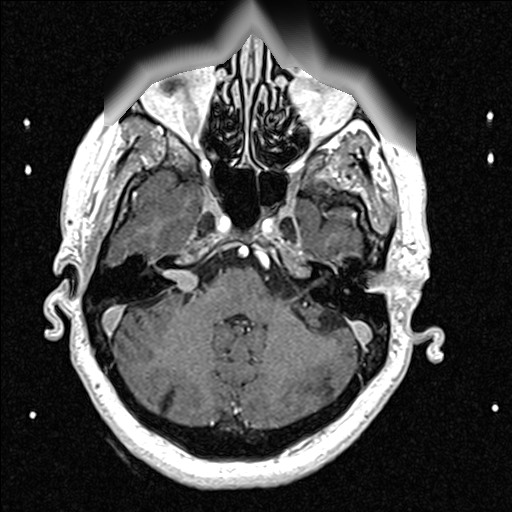
Stereotactic planning MRI (1.5 T), axial, 65-year-old female patient. Standard radiological display.
T1-weighted with contrast, slice 30 of 160 (counted upward, 1 mm apart).
Findings:
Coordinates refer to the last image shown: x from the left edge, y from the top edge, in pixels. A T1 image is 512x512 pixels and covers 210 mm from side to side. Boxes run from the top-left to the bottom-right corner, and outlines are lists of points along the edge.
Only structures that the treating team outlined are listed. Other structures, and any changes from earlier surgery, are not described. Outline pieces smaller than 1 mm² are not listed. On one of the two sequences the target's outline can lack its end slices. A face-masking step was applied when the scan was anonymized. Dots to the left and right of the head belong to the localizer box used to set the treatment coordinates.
There is a right-sided vestibular schwannoma (acoustic neuroma), outline [197, 285], [191, 292], [184, 292], [177, 287], [177, 282], [166, 277], [163, 275], [163, 271], [170, 269], [190, 271], [197, 277]. Longest in-plane diameter 15 mm, perpendicular width 8.8 mm. Enhancement is strong and mostly uniform.
Cochlea on the right, box left=159, top=263, right=164, bottom=267.
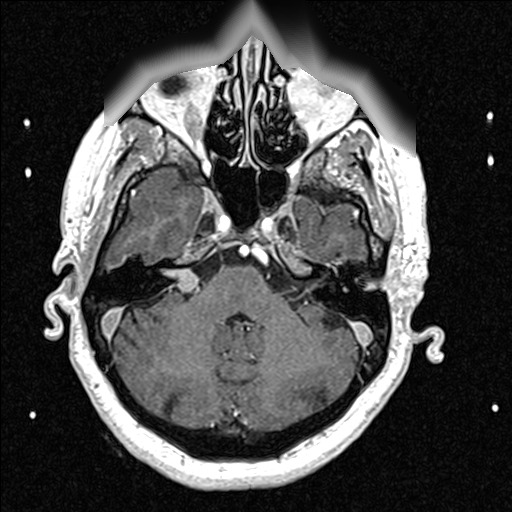
Slice 31 of 160, T1-weighted with contrast.
The tumor on this image: outline [164, 272], [166, 270], [184, 269], [191, 271], [197, 277], [199, 281], [196, 287], [191, 292], [184, 292], [178, 286], [177, 284], [180, 282], [179, 279], [174, 277], [165, 275]. Longest in-plane diameter 15 mm, perpendicular width 9.5 mm. It enhances strongly and fairly evenly.
Impression:
Right vestibular schwannoma (acoustic neuroma), 15 x 8.8 mm at its widest on T1, 8 mm craniocaudally; volume 0.34 cm³.
The shortest distance from the tumor to the cochlea, over all slices, is 1.5 mm.